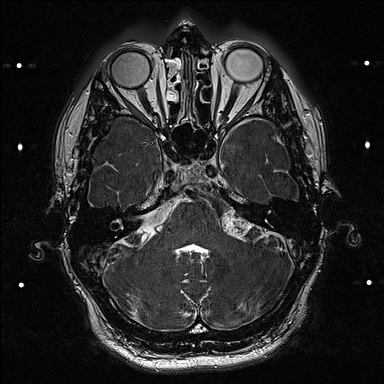
Axial MRI of the head at 1.5 T in a 53-year-old male patient, acquired for Gamma Knife radiosurgery planning. The patient's right is on the left of the image.
T2-weighted 3D turbo spin-echo image, slice 26/40 from the bottom; slice spacing 1.5 mm.
Findings:
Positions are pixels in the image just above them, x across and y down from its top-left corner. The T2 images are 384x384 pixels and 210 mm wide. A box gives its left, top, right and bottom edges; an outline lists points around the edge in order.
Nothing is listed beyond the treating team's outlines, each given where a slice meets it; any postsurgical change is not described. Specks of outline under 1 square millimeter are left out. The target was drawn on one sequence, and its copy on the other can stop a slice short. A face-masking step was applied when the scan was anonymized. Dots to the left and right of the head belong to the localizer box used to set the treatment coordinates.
On the patient's left side there is a vestibular schwannoma (acoustic neuroma): outline [244,236], [240,237], [234,235], [224,228], [222,224], [221,218], [227,211], [231,209], [235,210], [245,217], [248,221], [247,223], [248,231]. It measures 16 x 12 mm on this slice (longest diameter and the width at right angles to it).
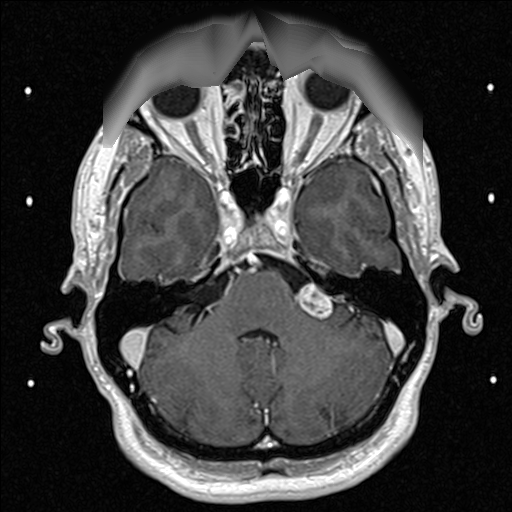
Nearly the same level, contrast-enhanced T1-weighted 3D gradient-echo, slice 37/120.
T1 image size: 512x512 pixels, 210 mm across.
Schwannoma, outline [297,294], [305,285], [312,282], [314,283], [332,302], [332,313], [327,318], [322,320], [312,316], [300,307], [298,302]. It measures 16 x 12 mm on this slice (longest diameter and the width at right angles to it). It enhances and is brighter than brain.
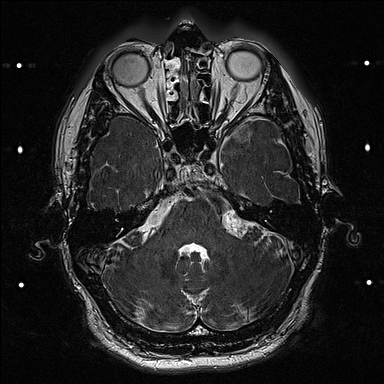
Slice 27 of 40, T2-weighted 3D turbo spin-echo.
Schwannoma, outline [246,233], [243,235], [238,236], [225,229], [223,225], [222,220], [225,214], [231,211], [234,211], [247,224], [248,227]. It measures 15 x 11 mm on this slice (longest diameter and the width at right angles to it).
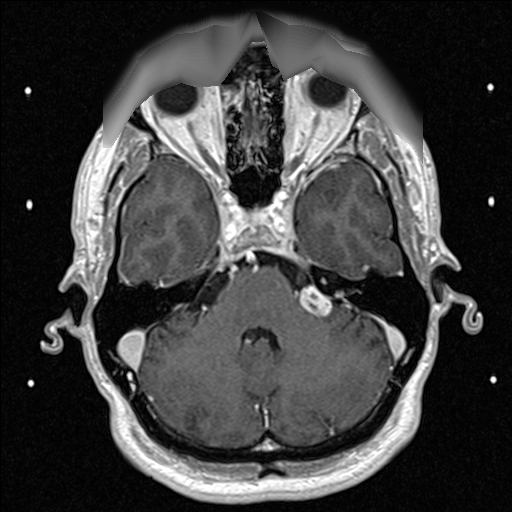
Nearly the same level, contrast-enhanced T1-weighted 3D gradient-echo, slice 38/120.
Schwannoma, outline [333,306], [331,312], [328,315], [325,317], [318,317], [303,308], [299,303], [298,296], [304,287], [310,285], [315,285], [331,302]. It measures 15 x 10 mm on this slice (longest diameter and the width at right angles to it). Enhancement is heterogeneous, with some poorly enhancing parts.
IMPRESSION:
These levels pass through the upper part of the tumor, which is 14 mm tall in all.